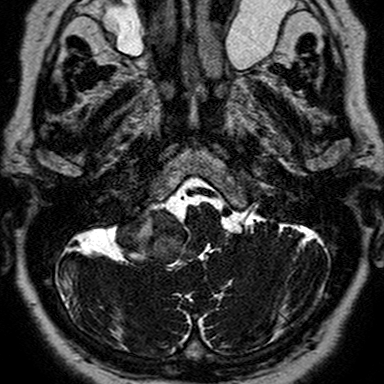
Axial 1.5 T MRI through the temporal bones and posterior fossa of a female patient; standard radiological display.
T2-weighted 3D DRIVE, slice 30 of 90 (counted upward, 0.6 mm apart).
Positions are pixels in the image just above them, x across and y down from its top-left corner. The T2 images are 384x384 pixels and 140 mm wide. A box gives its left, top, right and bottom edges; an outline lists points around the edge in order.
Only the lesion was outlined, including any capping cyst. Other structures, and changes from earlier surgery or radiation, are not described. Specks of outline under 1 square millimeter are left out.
There is a right-sided vestibular schwannoma, box {"x1": 106, "y1": 195, "x2": 189, "y2": 265}. Longest in-plane diameter 31 mm, perpendicular width 25 mm. Its signal is lower than that of CSF on this sequence.
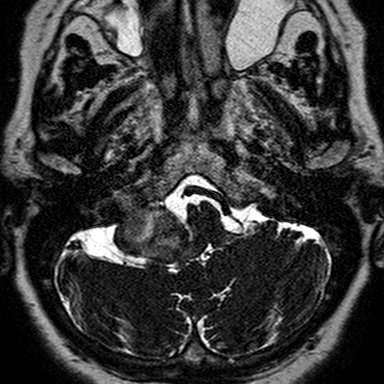
Slice 32 of 90, 1.2 mm higher.
Tumor: box {"x1": 106, "y1": 193, "x2": 189, "y2": 265}. Longest in-plane diameter 32 mm, perpendicular width 25 mm. Its signal is lower than that of CSF on this sequence.
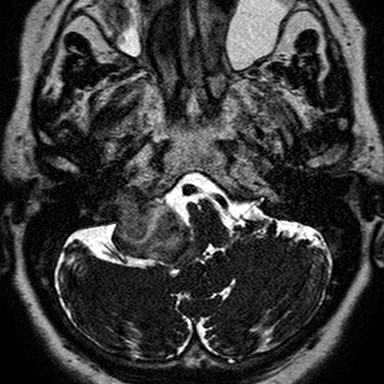
Slice 34 of 90, 1.2 mm higher.
Tumor: box {"x1": 106, "y1": 190, "x2": 190, "y2": 265}. Longest in-plane diameter 34 mm, perpendicular width 27 mm. It is darker than the cerebrospinal fluid.
These levels pass through the lower part of the tumor, which is 32 mm tall in all.